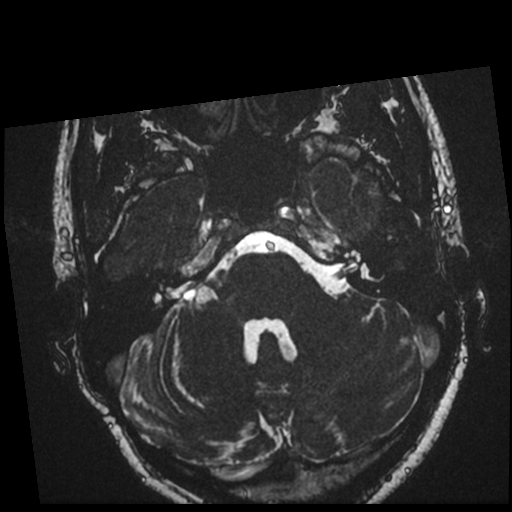
Axial 1.5 T MRI through the temporal bones and posterior fossa of a man; standard radiological display.
FIESTA, slice 46 of 84 (counted upward, 0.4 mm apart).
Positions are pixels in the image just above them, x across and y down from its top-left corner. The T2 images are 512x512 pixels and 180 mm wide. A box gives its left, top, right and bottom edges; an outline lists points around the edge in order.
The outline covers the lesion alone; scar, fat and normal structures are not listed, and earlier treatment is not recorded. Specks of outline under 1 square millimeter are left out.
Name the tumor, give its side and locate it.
Vestibular schwannoma (acoustic neuroma) on the right, 2 parts, outline [187, 286], [187, 288], [190, 290], [196, 289], [197, 290], [197, 295], [195, 297], [196, 304], [202, 304], [206, 301], [219, 300], [217, 292], [210, 288], [205, 282], [196, 283], [195, 281], [192, 281]; box left=216, top=269, right=226, bottom=281.
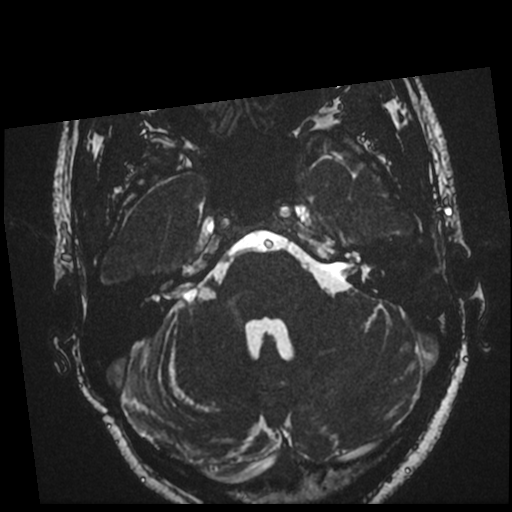
Slice 49 of 84, 1.2 mm higher.
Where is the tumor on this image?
Schwannoma, outline [198, 285], [198, 291], [199, 291], [199, 297], [197, 299], [198, 303], [202, 303], [207, 299], [216, 299], [217, 298], [217, 291], [214, 288], [211, 288], [205, 282], [201, 282]. On this slice it is 8 mm along its longest axis and 7.5 mm across.
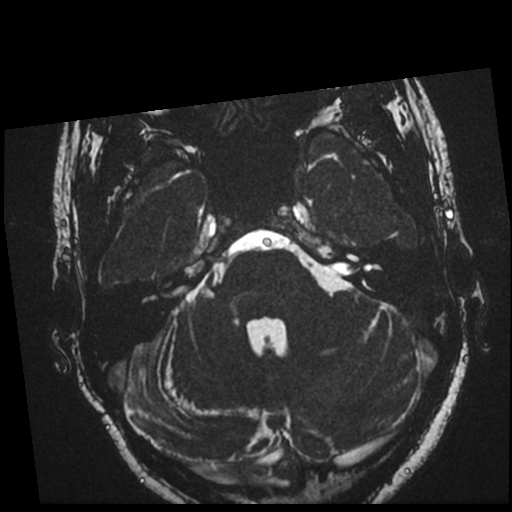
Slice 52 of 84, 1.2 mm higher.
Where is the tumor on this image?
Schwannoma, box left=198, top=287, right=216, bottom=300. On this slice it is 6.6 mm along its longest axis and 4.8 mm across.
These levels pass through the upper part of a right vestibular schwannoma (acoustic neuroma) that spans 15 mm from bottom to top.